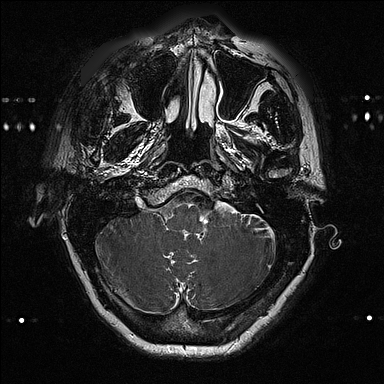
56-year-old woman. Axial 1.5 T MRI through the skull base and posterior fossa, done to plan Gamma Knife treatment; right side of the patient on the left.
Slice 16 of 40, T2-weighted 3D turbo spin-echo (1.5 mm spacing, numbered from below).
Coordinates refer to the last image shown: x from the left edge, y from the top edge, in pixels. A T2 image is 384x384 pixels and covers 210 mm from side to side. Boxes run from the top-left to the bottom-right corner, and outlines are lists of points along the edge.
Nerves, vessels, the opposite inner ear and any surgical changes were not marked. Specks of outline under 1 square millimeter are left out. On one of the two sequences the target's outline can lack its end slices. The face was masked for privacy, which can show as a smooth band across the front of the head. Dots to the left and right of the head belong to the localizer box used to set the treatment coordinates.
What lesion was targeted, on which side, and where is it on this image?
On the patient's left side there is a vestibular schwannoma: outline (229 204), (233 211), (228 214), (221 213), (218 209), (218 207), (222 204). Longest in-plane diameter 8.4 mm, perpendicular width 6.1 mm.
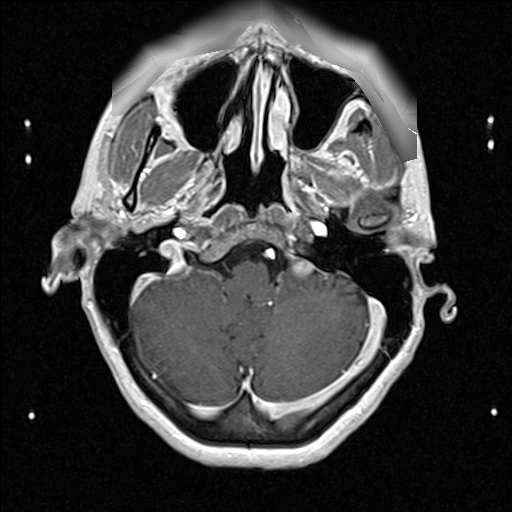
Nearly the same level, T1-weighted with contrast, slice 29/120.
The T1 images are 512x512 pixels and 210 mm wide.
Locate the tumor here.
Tumor: outline (313 269), (307 274), (303 275), (297 274), (293 269), (294 265), (302 261), (308 261). Longest in-plane diameter 8.3 mm, perpendicular width 6.1 mm. The lesion enhances. This slice clips the lower edge of the tumor.
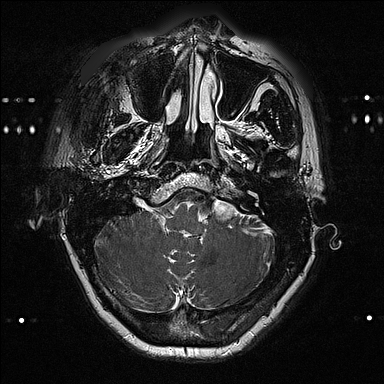
Next slice up, T2-weighted 3D turbo spin-echo (17 of 40).
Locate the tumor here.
Tumor: outline (214 209), (219 219), (226 220), (235 212), (236 207), (232 204), (220 200), (216 201), (214 203). Longest in-plane diameter 12 mm, perpendicular width 10 mm.
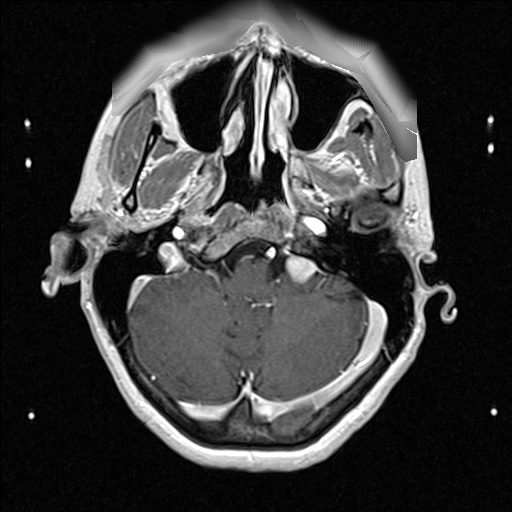
Nearly the same level, T1-weighted with contrast, slice 30/120.
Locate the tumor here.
Tumor: outline (287 260), (289 257), (295 256), (309 260), (313 262), (316 266), (315 272), (303 283), (294 281), (287 268). Longest in-plane diameter 12 mm, perpendicular width 10 mm. It enhances strongly and fairly evenly.
These levels pass through the lower part of a left vestibular schwannoma that spans 16 mm from bottom to top.